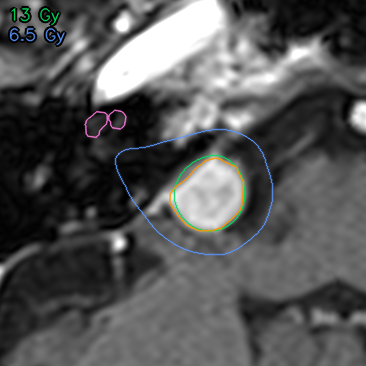
Gamma Knife treatment plan for a 76-year-old woman, shown on enlarged axial MRI (50 mm across). The patient's right is on the left of the image.
Lower level, post-gadolinium T1-weighted.
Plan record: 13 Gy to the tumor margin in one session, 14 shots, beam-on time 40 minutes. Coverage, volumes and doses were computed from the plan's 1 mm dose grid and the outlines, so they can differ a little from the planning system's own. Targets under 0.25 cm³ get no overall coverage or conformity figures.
A right acoustic neuroma (vestibular schwannoma) is outlined in orange. The prescription dose of 13 Gy is drawn in green and the 6.5 Gy isodose in blue. The pink line outlines the right cochlea. On this slice about 96% of the target is inside the prescription isodose. On this slice the 6.5 Gy line does not reach the cochlea.
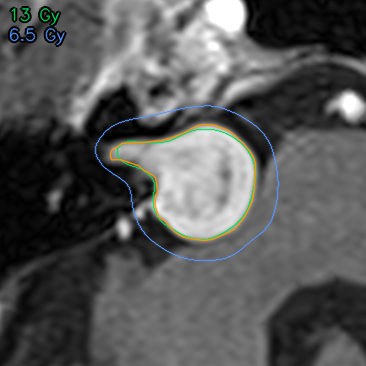
Post-gadolinium T1-weighted, largest cross-section of the target.
On this slice about 96% of the target is inside the prescription isodose.
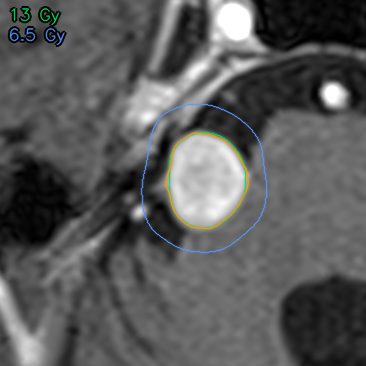
Post-gadolinium T1-weighted, upper part of the target.
Here practically all of the target lies within the prescription isodose.
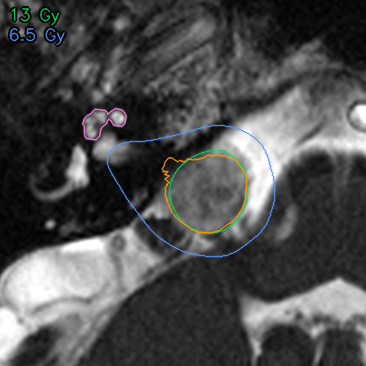
Cochlear level, high-resolution T2-weighted (CISS).
On this slice about 93% of the target is inside the prescription isodose. On this slice the 6.5 Gy line does not reach the cochlea.
The target volume is 1.7 cm³ and the prescription isodose volume is 1.7 cm³. Coverage is about 96% and selectivity about 0.97, for a Paddick conformity index of about 0.93. The gradient index is about 2.6. The maximum dose is about 31 Gy, so the prescription falls on the 42% isodose.
Whole-cochlea dose: mean ~2.8 Gy, maximum ~5.9 Gy.